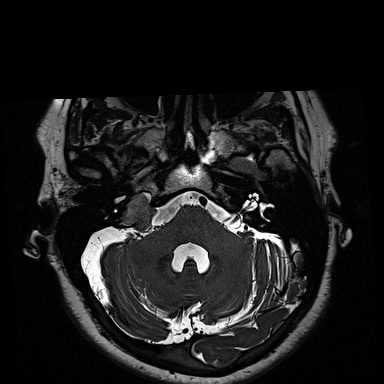
Axial MRI of the internal auditory canals at 3 T in a female patient, from routine clinical care. The patient's right is on the left of the image.
T2-weighted 3D SPACE image, slice 27/60 from the bottom; slice spacing 0.5 mm.
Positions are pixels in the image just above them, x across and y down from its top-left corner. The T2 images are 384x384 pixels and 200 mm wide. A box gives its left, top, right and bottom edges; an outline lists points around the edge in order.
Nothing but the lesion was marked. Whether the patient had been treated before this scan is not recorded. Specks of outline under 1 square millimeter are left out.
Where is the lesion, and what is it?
There is a right-sided vestibular schwannoma, outline (138 194), (128 201), (128 206), (122 215), (122 221), (124 223), (130 224), (136 230), (145 230), (150 225), (152 216), (156 214), (156 210), (152 209), (151 204), (145 194). On this slice it is 19 mm along its longest axis and 17 mm across. It is darker than the cerebrospinal fluid.
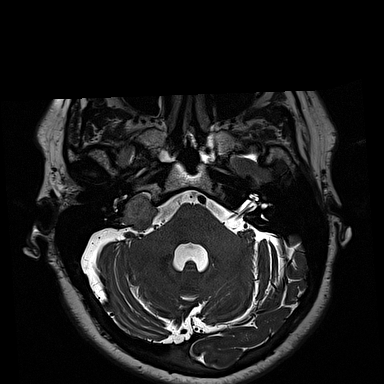
Slice 29 of 60, 1 mm higher.
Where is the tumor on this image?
The tumor on this image: outline (144 194), (128 200), (126 206), (124 207), (124 212), (121 216), (126 226), (131 226), (134 230), (137 231), (147 229), (149 225), (152 224), (153 216), (155 216), (157 213), (157 209), (151 206), (149 198). On this slice it is 20 mm along its longest axis and 18 mm across.
These levels pass through the lower part of the tumor, which is 18 mm tall in all.